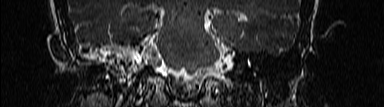
49-year-old woman. Coronal views rebuilt from the axial 3D planning MRI (1.5 T), patient's right on the left.
Coronal view, thin-slice T2-weighted TSE.
Findings:
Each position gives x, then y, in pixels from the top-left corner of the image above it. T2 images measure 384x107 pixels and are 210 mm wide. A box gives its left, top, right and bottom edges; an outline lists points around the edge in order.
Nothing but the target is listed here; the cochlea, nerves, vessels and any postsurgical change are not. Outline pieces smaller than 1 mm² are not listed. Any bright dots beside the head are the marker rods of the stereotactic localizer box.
Vestibular schwannoma on the right, box (x1=141 y1=44 x2=162 y2=71). It measures 11 mm from side to side and 15 mm from top to bottom in this plane.
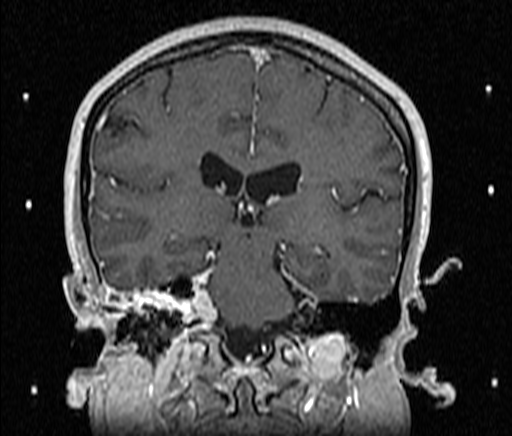
The same plane, contrast-enhanced T1-weighted 3D gradient-echo.
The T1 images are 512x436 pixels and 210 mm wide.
Schwannoma, box (x1=189 y1=288 x2=217 y2=325). It measures 11 mm from side to side and 15 mm from top to bottom in this plane. It is bright after contrast.
IMPRESSION:
From the outlines on all axial T1 slices, the tumor spans 12 mm from side to side, 14 mm from front to back and 18 mm from bottom to top; its volume is 0.89 cm³.